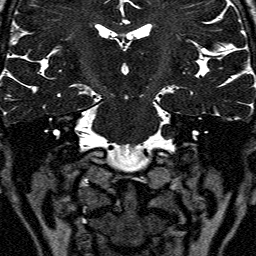
Coronal 1 T MRI through the temporal bones and posterior fossa of a woman; standard radiological display.
Thin-slice T2-weighted, slice 18 of 30 (counted from the front, 0.7 mm apart).
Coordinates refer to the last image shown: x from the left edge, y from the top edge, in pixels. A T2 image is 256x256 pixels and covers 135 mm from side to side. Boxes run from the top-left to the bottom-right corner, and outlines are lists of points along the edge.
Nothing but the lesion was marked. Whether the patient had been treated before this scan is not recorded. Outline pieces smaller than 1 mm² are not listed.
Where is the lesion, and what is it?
Left vestibular schwannoma: box [161, 123, 179, 141]. Longest in-plane diameter 10 mm, perpendicular width 9.4 mm. It is darker than the cerebrospinal fluid.
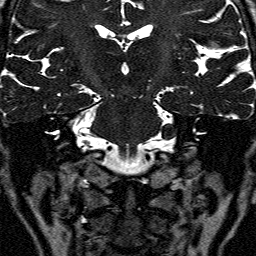
Slice 20 of 30, 1.4 mm further back.
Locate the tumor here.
The tumor on this image: box [161, 123, 177, 141]. Longest in-plane diameter 9.6 mm, perpendicular width 8.4 mm. It is darker than the cerebrospinal fluid.
These levels pass through the middle part of the tumor, which measures 13 mm from front to back in all.